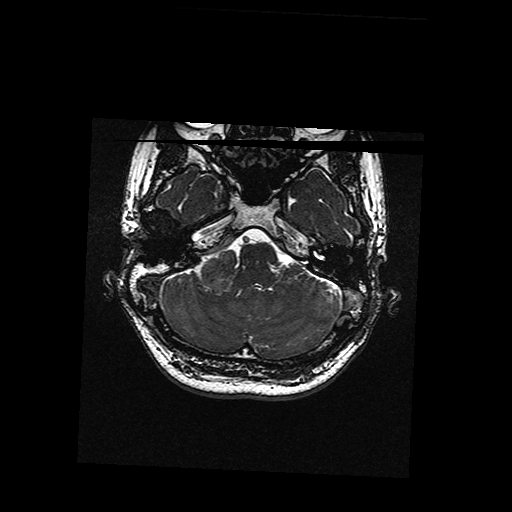
Axial 1.5 T MRI through the temporal bones and posterior fossa of a man; standard radiological display.
FIESTA image, slice 80/144 from the bottom; slice spacing 0.4 mm.
Findings:
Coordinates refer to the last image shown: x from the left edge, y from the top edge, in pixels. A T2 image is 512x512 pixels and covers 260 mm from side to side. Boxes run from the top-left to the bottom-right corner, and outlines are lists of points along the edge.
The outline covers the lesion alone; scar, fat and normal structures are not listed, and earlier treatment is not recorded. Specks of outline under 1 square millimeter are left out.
There is a right-sided vestibular schwannoma (acoustic neuroma), outline (233, 249), (223, 250), (219, 257), (214, 257), (207, 260), (201, 269), (201, 280), (203, 286), (207, 289), (207, 292), (213, 294), (214, 296), (220, 296), (223, 293), (234, 271), (237, 270), (237, 254). On this slice it is 26 mm along its longest axis and 17 mm across. Compared with the bright fluid it appears gray.
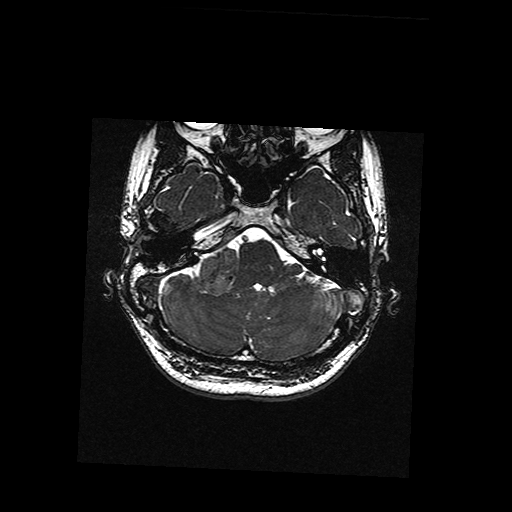
Slice 83 of 144.
The tumor on this image: outline (236, 250), (224, 248), (221, 252), (206, 258), (201, 264), (200, 271), (198, 272), (199, 277), (195, 278), (197, 286), (204, 292), (211, 292), (214, 295), (222, 295), (229, 292), (235, 284), (235, 266), (238, 262), (236, 259). On this slice it is 27 mm along its longest axis and 20 mm across.
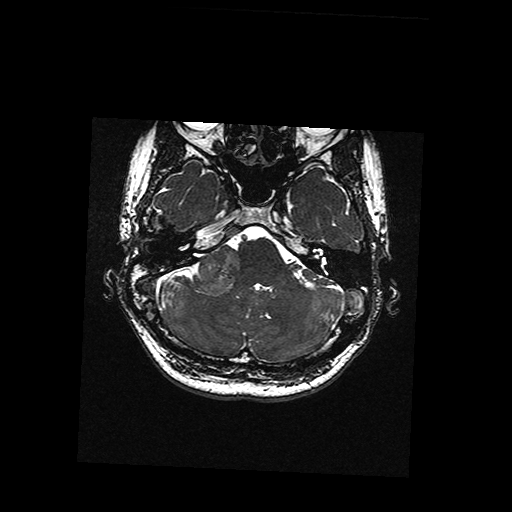
Slice 86 of 144.
The tumor on this image: outline (229, 244), (223, 244), (220, 249), (215, 249), (202, 260), (199, 265), (200, 278), (197, 278), (196, 275), (193, 276), (194, 284), (199, 291), (218, 296), (227, 292), (237, 282), (242, 263), (237, 250), (230, 247). On this slice it is 28 mm along its longest axis and 21 mm across.
Summary:
These levels pass through the lower part of the tumor, which is 24 mm tall in all.